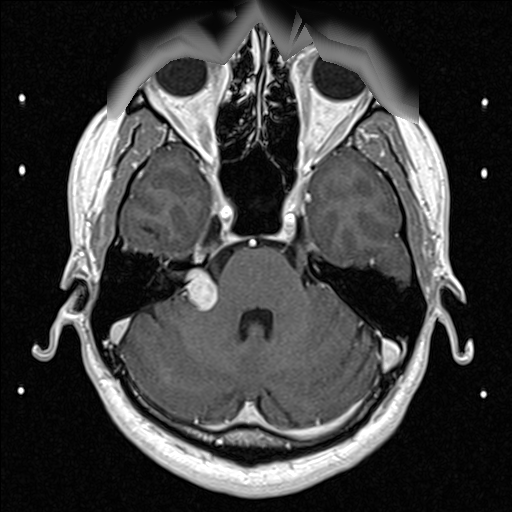
MRI through the posterior fossa, axial plane, 1.5 T. 34-year-old male patient; planning study for stereotactic radiosurgery. Anterior is up and the patient's left is on the viewer's right.
T1-weighted with contrast image, slice 42/120 from the bottom; slice spacing 1.5 mm.
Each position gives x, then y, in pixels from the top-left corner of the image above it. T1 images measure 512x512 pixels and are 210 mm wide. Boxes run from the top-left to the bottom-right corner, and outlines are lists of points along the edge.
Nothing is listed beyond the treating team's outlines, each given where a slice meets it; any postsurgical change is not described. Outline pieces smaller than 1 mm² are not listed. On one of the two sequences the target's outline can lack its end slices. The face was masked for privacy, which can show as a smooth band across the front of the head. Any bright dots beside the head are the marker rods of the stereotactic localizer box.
Right vestibular schwannoma: outline (190,271), (194,269), (201,270), (207,274), (217,287), (217,300), (208,310), (200,310), (198,306), (190,299), (187,285), (187,277). Longest in-plane diameter 18 mm, perpendicular width 12 mm. Enhancement is strong and mostly uniform.
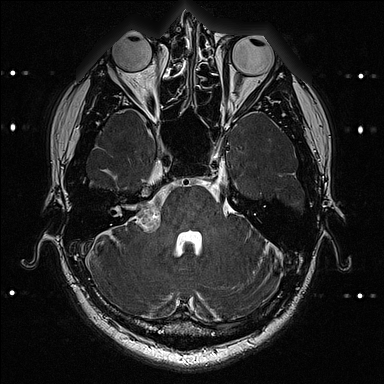
T2-weighted 3D turbo spin-echo image at about the same level (slice 21 of 40).
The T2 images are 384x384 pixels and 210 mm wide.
The tumor on this image: outline (153,232), (146,231), (139,222), (137,215), (137,208), (140,204), (143,202), (148,203), (151,205), (159,215), (159,224). Longest in-plane diameter 17 mm, perpendicular width 12 mm.
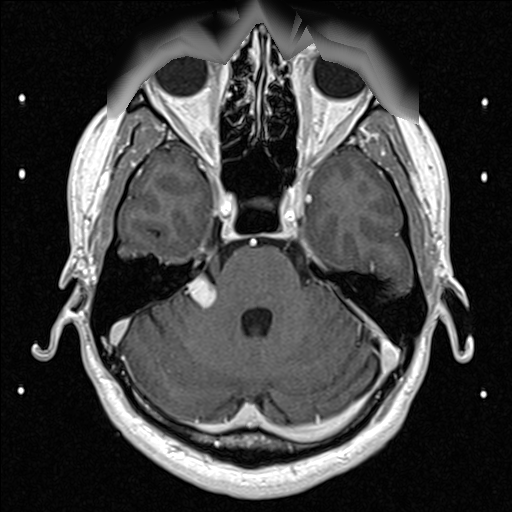
Slice 43 of 120, T1-weighted with contrast.
The tumor on this image: outline (187,286), (188,284), (201,275), (203,276), (213,285), (212,287), (216,291), (216,299), (211,306), (208,308), (203,308), (193,298). Longest in-plane diameter 14 mm, perpendicular width 12 mm. Enhancement is strong and mostly uniform.
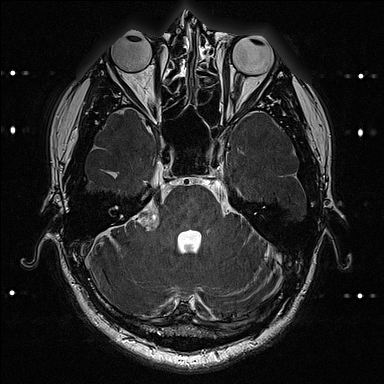
T2-weighted 3D turbo spin-echo image at about the same level (slice 22 of 40).
The tumor on this image: outline (151,230), (142,223), (138,215), (138,213), (148,207), (151,208), (158,219), (157,225), (154,229). Longest in-plane diameter 13 mm, perpendicular width 11 mm.
These levels pass through the upper part of the tumor, which is 15 mm tall in all.